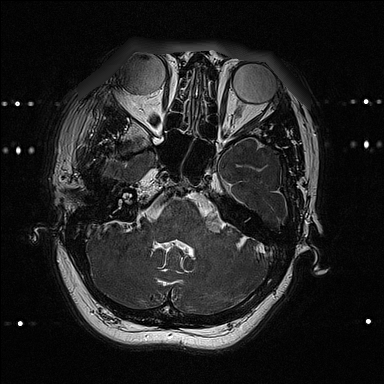
Axial MRI of the head at 1.5 T in a 54-year-old woman, acquired for Gamma Knife radiosurgery planning. The patient's right is on the left of the image.
T2-weighted 3D turbo spin-echo, slice 22 of 40 (counted upward, 1.5 mm apart).
FINDINGS:
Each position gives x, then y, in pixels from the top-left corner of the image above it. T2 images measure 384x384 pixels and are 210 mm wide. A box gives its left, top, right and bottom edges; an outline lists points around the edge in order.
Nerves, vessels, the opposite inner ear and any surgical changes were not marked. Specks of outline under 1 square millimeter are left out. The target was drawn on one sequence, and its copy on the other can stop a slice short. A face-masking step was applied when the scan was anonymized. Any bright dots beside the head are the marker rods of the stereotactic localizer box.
On the patient's left side there is a vestibular schwannoma: outline [217,210], [220,217], [220,225], [218,229], [212,230], [208,227], [206,225], [207,218], [208,214], [211,211], [214,210]. On this slice it is 11 mm along its longest axis and 8 mm across. Compared with the bright fluid it appears gray.
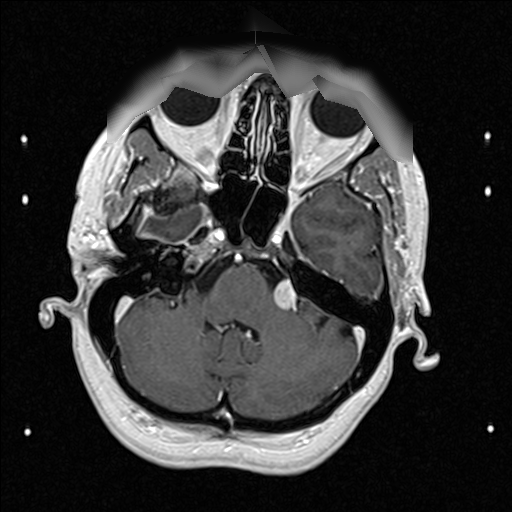
The matching post-gadolinium T1-weighted slice (37 of 120).
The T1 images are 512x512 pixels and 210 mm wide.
The tumor on this image: outline [290,280], [296,295], [295,303], [292,307], [289,309], [283,309], [279,306], [275,301], [274,292], [280,283], [286,280]. On this slice it is 12 mm along its longest axis and 9.4 mm across. Enhancement is strong and mostly uniform.
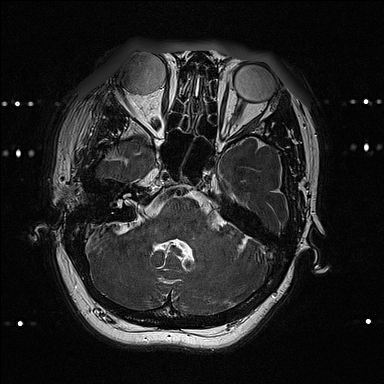
Next slice up, T2-weighted 3D turbo spin-echo (23 of 40).
The tumor on this image: outline [214,213], [218,218], [218,222], [216,226], [212,227], [209,225], [208,221], [210,214], [212,212]. On this slice it is 8.3 mm along its longest axis and 5.4 mm across. It is darker than the cerebrospinal fluid.
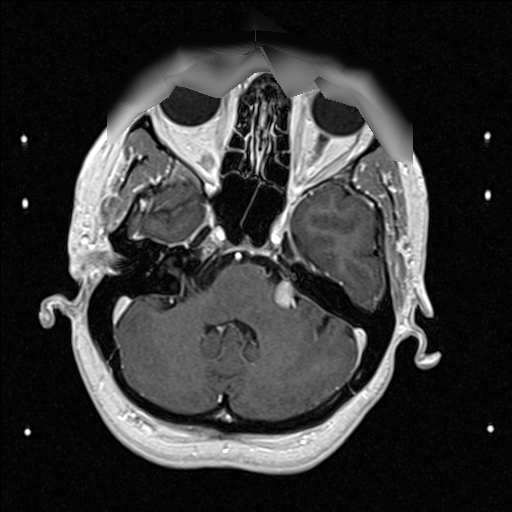
The matching post-gadolinium T1-weighted slice (38 of 120).
The tumor on this image: outline [282,306], [277,303], [276,296], [278,286], [284,281], [290,282], [292,288], [292,295], [288,306]. On this slice it is 11 mm along its longest axis and 7 mm across. Enhancement is strong and mostly uniform.
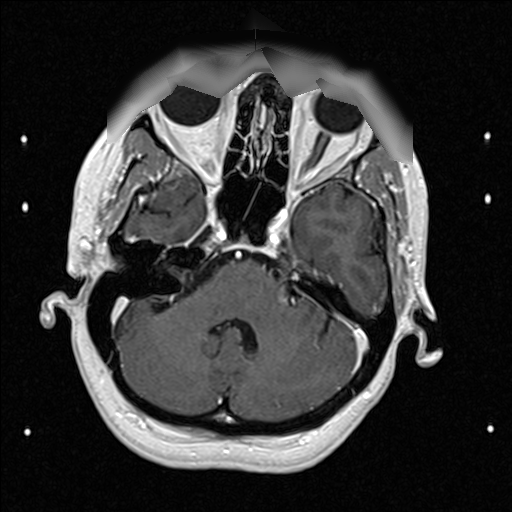
Next slice up, post-gadolinium T1-weighted (39 of 120).
The tumor on this image: box {"left": 279, "top": 287, "right": 289, "bottom": 301}. On this slice it is 6.2 mm along its longest axis and 4.2 mm across. The tumor's outline ends on this slice.
IMPRESSION:
These levels pass through the upper part of a left vestibular schwannoma that spans 12 mm from bottom to top.